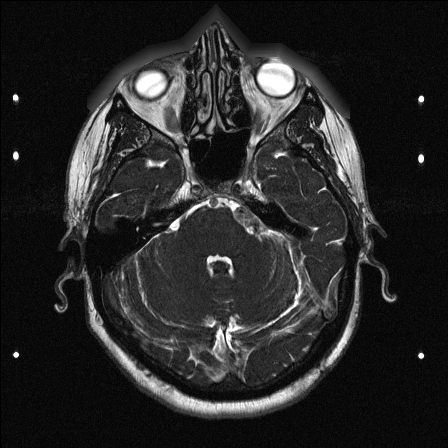
62-year-old woman. Axial 1.5 T MRI through the skull base and posterior fossa, done to plan Gamma Knife treatment; right side of the patient on the left.
Thin-slice T2-weighted CISS, slice 35 of 80 (counted upward, 1.5 mm apart).
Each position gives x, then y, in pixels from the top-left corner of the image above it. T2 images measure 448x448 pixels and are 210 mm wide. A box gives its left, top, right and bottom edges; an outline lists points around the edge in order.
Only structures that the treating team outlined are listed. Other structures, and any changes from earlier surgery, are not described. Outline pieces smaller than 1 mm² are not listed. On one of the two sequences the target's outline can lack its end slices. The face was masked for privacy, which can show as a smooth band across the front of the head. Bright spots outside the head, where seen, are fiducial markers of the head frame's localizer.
On the patient's left side there is a vestibular schwannoma: outline (232,214), (236,208), (240,206), (244,206), (247,207), (254,216), (268,227), (268,229), (259,234), (253,235), (248,232), (243,226), (234,220). It measures 18 x 11 mm on this slice (longest diameter and the width at right angles to it). Its signal is lower than that of CSF on this sequence.
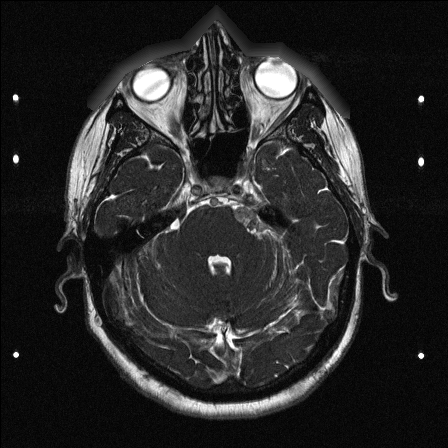
Thin-slice T2-weighted CISS, one slice higher (36/80).
Tumor: outline (235,210), (238,207), (245,207), (254,213), (261,221), (266,224), (266,228), (254,234), (249,233), (244,223), (238,221), (235,218), (234,216). It measures 17 x 9.6 mm on this slice (longest diameter and the width at right angles to it).
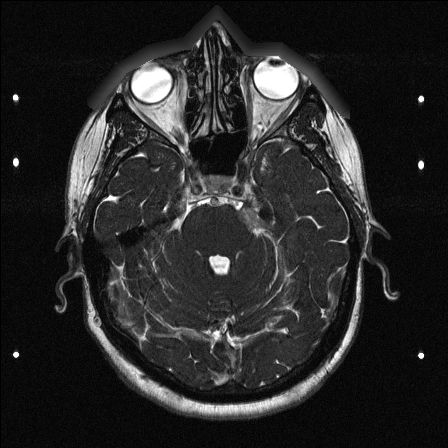
Thin-slice T2-weighted CISS, one slice higher (37/80).
Tumor: outline (236,212), (238,211), (239,209), (252,209), (263,222), (265,226), (264,228), (259,228), (256,230), (252,231), (249,230), (246,222), (237,217). It measures 15 x 9.2 mm on this slice (longest diameter and the width at right angles to it). Its signal is lower than that of CSF on this sequence.
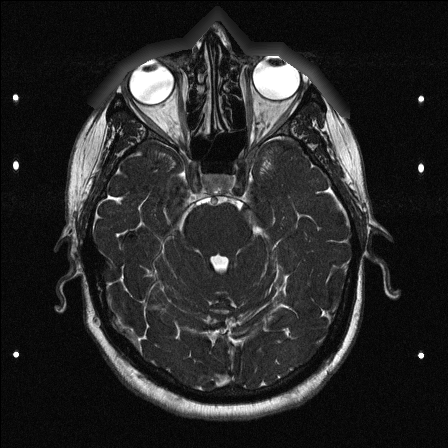
Thin-slice T2-weighted CISS, one slice higher (38/80).
Tumor: box (x1=244 y1=209 x2=249 y2=214). It measures 3.3 x 1.2 mm on this slice (longest diameter and the width at right angles to it).
These levels pass through the upper part of the tumor, which is 15 mm tall in all.